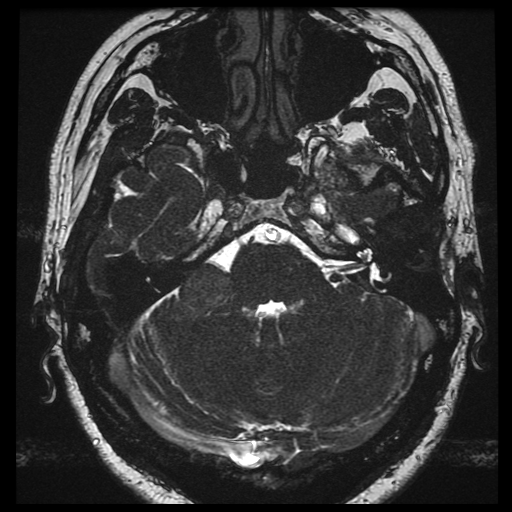
Axial MRI of the internal auditory canals at 1.5 T in a male patient, from routine clinical care. The patient's right is on the left of the image.
Slice 38 of 64, heavily T2-weighted 3D FIESTA (0.5 mm spacing, numbered from below).
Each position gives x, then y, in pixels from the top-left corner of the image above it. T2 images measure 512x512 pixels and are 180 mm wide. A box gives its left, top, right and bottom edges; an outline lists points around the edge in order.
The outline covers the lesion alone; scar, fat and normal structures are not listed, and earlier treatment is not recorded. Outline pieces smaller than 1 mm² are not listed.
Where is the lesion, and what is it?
Acoustic neuroma (vestibular schwannoma) on the right, outline (x=212, y=263), (x=201, y=263), (x=194, y=270), (x=186, y=272), (x=181, y=282), (x=179, y=297), (x=183, y=303), (x=184, y=311), (x=192, y=320), (x=198, y=321), (x=203, y=317), (x=210, y=316), (x=235, y=296), (x=235, y=283), (x=232, y=277). Longest in-plane diameter 21 mm, perpendicular width 20 mm. It is darker than the cerebrospinal fluid.
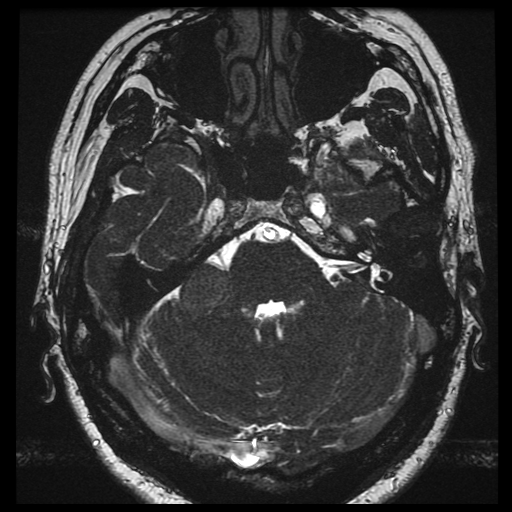
Slice 40 of 64, 1 mm higher.
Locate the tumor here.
Tumor: outline (x=210, y=263), (x=199, y=264), (x=179, y=290), (x=179, y=299), (x=185, y=310), (x=192, y=318), (x=197, y=320), (x=210, y=318), (x=217, y=309), (x=227, y=306), (x=234, y=295), (x=232, y=278), (x=221, y=268). Longest in-plane diameter 20 mm, perpendicular width 19 mm.
These levels pass through the middle part of a right acoustic neuroma (vestibular schwannoma) that spans 20 mm from bottom to top.